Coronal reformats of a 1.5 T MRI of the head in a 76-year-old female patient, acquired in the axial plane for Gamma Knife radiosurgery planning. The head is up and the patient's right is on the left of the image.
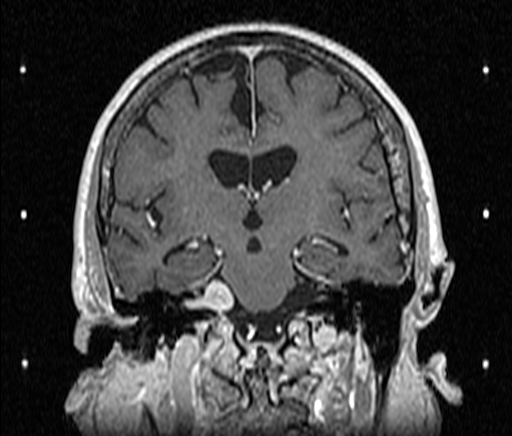
Coronal view 1/3 (anterior first), contrast-enhanced T1-weighted 3D gradient-echo.
FINDINGS:
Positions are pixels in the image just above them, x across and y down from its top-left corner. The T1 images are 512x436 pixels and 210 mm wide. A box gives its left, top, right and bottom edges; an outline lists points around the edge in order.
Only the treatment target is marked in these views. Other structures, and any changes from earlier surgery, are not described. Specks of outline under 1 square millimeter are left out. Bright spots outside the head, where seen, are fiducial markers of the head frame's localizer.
Vestibular schwannoma (acoustic neuroma) on the right, box left=186, top=280, right=233, bottom=312. It measures 19 mm from side to side and 13 mm from top to bottom in this plane. It enhances strongly and fairly evenly.
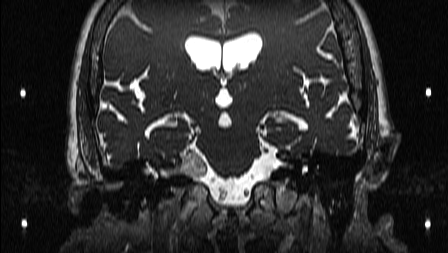
The same plane, heavily T2-weighted 3D CISS.
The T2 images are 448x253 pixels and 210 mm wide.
Schwannoma, box left=165, top=151, right=207, bottom=178. It measures 20 mm from side to side and 13 mm from top to bottom in this plane. It is darker than the cerebrospinal fluid.
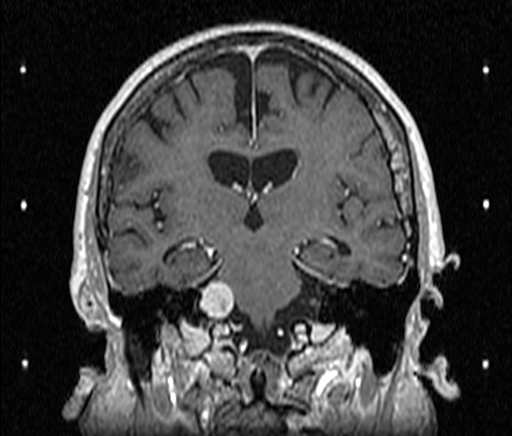
Coronal view 2/3 (anterior first), contrast-enhanced T1-weighted 3D gradient-echo.
Schwannoma, box left=200, top=281, right=234, bottom=320. It measures 14 mm from side to side and 16 mm from top to bottom in this plane. The lesion enhances.
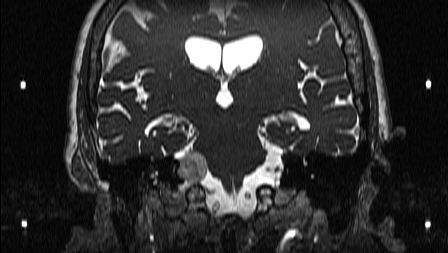
The same plane, heavily T2-weighted 3D CISS.
Schwannoma, box left=178, top=151, right=207, bottom=185. It measures 14 mm from side to side and 16 mm from top to bottom in this plane.
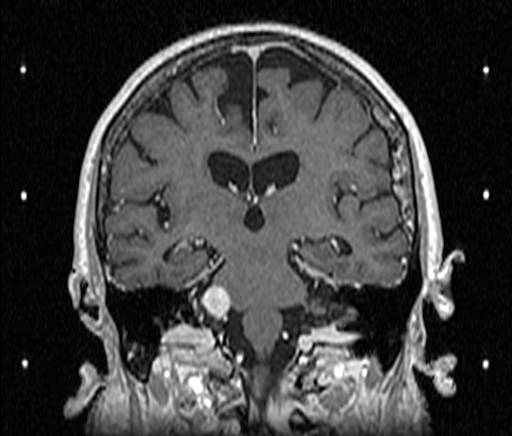
Coronal view 3/3 (anterior first), contrast-enhanced T1-weighted 3D gradient-echo.
Schwannoma, box left=202, top=286, right=230, bottom=317. It measures 11 mm from side to side and 13 mm from top to bottom in this plane. It enhances strongly and fairly evenly.
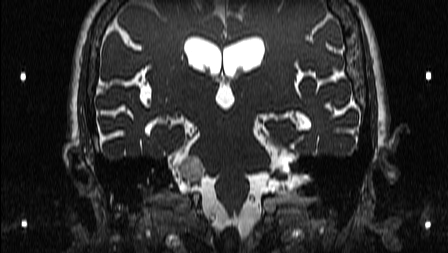
The same plane, heavily T2-weighted 3D CISS.
Schwannoma, box left=179, top=155, right=204, bottom=183. It measures 12 mm from side to side and 13 mm from top to bottom in this plane.
Summary:
Overall extent on T1: 20 mm transverse, 16 mm anteroposterior, 16 mm craniocaudal. Volume 1.7 cm³.